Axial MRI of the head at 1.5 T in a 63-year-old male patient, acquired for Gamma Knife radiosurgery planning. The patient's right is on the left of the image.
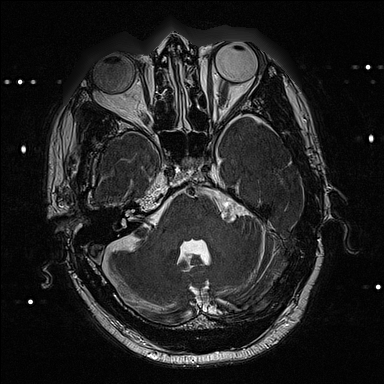
Slice 21 of 40, high-resolution T2-weighted (1.5 mm spacing, numbered from below).
Findings:
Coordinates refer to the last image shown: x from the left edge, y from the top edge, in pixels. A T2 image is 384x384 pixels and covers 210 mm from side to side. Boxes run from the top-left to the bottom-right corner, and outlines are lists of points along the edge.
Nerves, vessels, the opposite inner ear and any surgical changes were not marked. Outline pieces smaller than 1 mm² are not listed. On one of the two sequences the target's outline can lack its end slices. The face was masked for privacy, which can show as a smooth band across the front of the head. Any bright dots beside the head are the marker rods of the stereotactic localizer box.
There is a left-sided vestibular schwannoma, outline [240,207], [239,212], [231,222], [225,221], [221,217], [221,207], [223,201], [230,201]. On this slice it is 12 mm along its longest axis and 12 mm across.
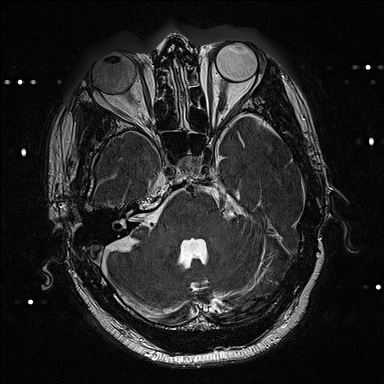
Next slice up, high-resolution T2-weighted (22 of 40).
The tumor on this image: box {"left": 224, "top": 207, "right": 233, "bottom": 218}. On this slice it is 6.2 mm along its longest axis and 5.8 mm across.
Summary:
These levels pass through the upper part of the tumor, which is 14 mm tall in all.